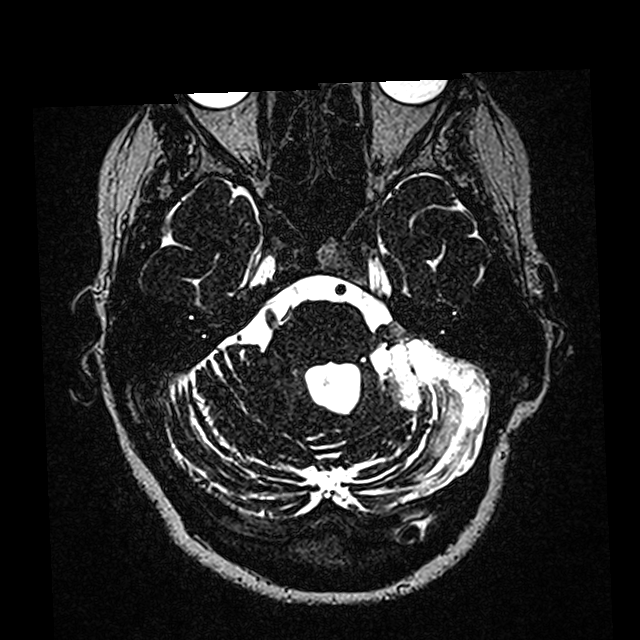
Routine MRI of the internal auditory meatuses and cerebellopontine angles, axial plane, 1.5 T, woman. The patient's left is on the viewer's right.
Slice 66 of 80, high-resolution T2-weighted (SPACE) (0.6 mm spacing, numbered from below).
FINDINGS:
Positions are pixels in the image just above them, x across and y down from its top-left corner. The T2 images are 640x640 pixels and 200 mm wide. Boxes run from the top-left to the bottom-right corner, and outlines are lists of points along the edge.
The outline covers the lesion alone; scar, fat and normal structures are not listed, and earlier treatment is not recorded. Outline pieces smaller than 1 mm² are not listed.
On the patient's left side there is a vestibular schwannoma: outline [412, 335], [397, 322], [393, 322], [391, 324], [379, 325], [376, 329], [376, 341], [378, 343], [385, 342], [388, 344], [388, 346], [396, 346], [402, 342], [406, 342], [412, 337]. On this slice it is 12 mm along its longest axis and 7.9 mm across. Its signal is lower than that of CSF on this sequence.
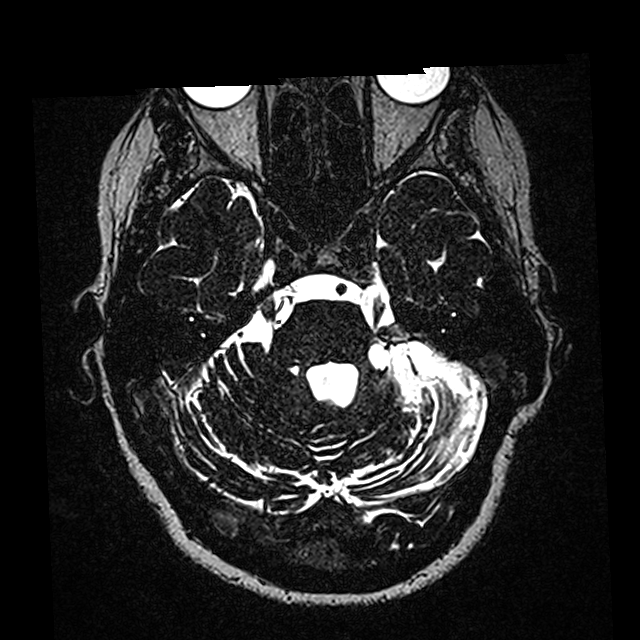
1.2 mm higher: slice 68/80.
Schwannoma, outline [411, 336], [398, 323], [396, 323], [392, 326], [385, 326], [385, 327], [382, 327], [382, 328], [378, 329], [378, 337], [381, 338], [383, 342], [392, 343], [392, 344], [396, 344], [396, 345], [410, 341]. On this slice it is 11 mm along its longest axis and 7.1 mm across. Compared with the bright fluid it appears gray.
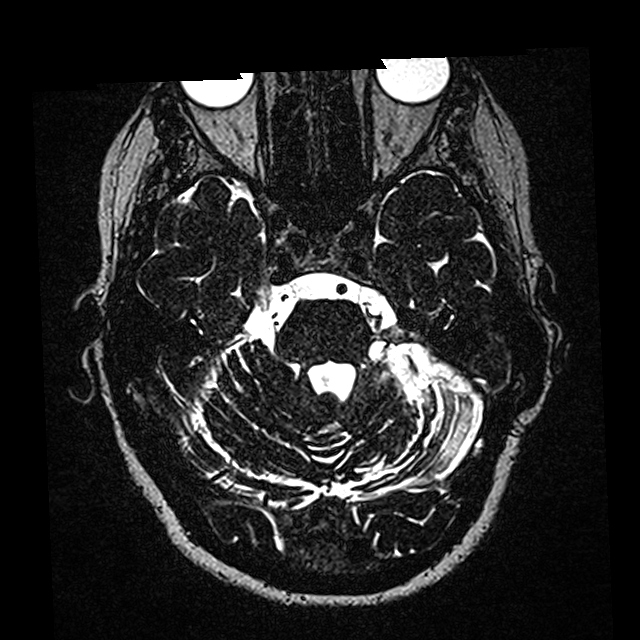
1.2 mm higher: slice 70/80.
Schwannoma, outline [382, 332], [382, 336], [386, 342], [402, 343], [402, 342], [407, 342], [408, 340], [410, 340], [410, 337], [409, 337], [408, 333], [403, 328], [401, 328], [399, 325], [394, 325], [393, 327], [391, 327], [389, 329], [386, 329]. On this slice it is 9.1 mm along its longest axis and 6.2 mm across. Compared with the bright fluid it appears gray.
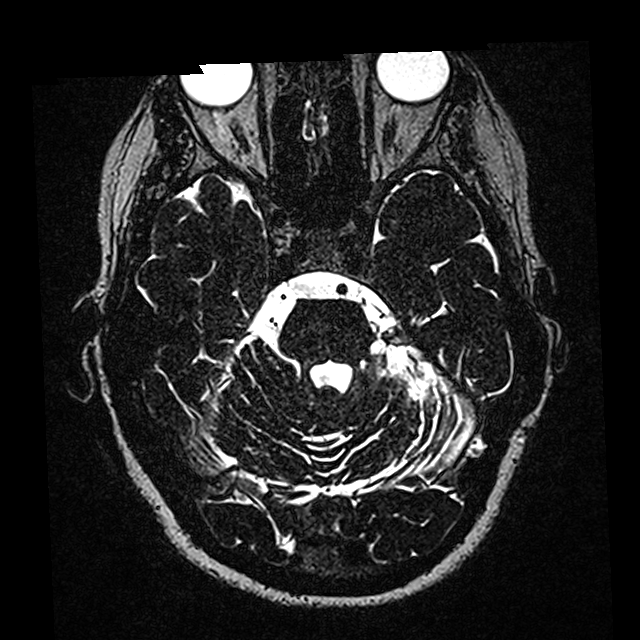
1.2 mm higher: slice 72/80.
Schwannoma, outline [382, 334], [382, 339], [389, 344], [399, 346], [407, 346], [411, 344], [410, 337], [404, 330], [403, 326], [401, 325], [389, 327], [385, 329], [384, 333]. On this slice it is 9.5 mm along its longest axis and 6.8 mm across. Compared with the bright fluid it appears gray.
Impression:
These levels pass through the upper part of a left vestibular schwannoma that spans 22 mm from bottom to top.